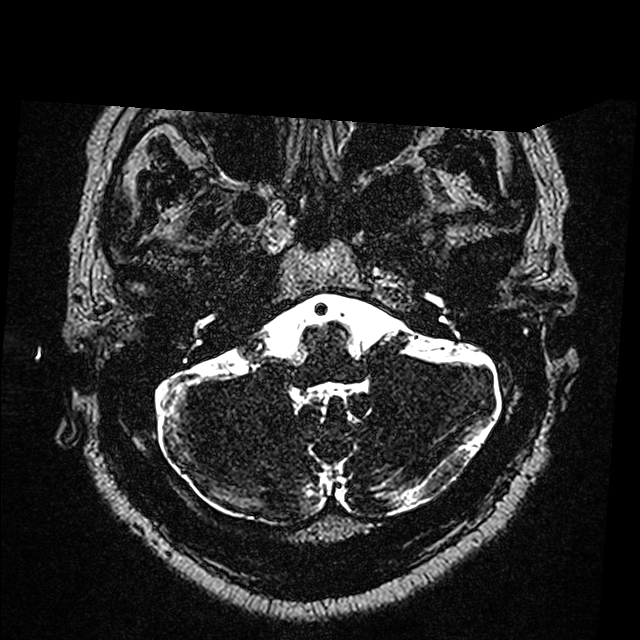
Axial 1.5 T MRI through the temporal bones and posterior fossa of a man; standard radiological display.
T2-weighted 3D SPACE, slice 30 of 72 (counted upward, 0.6 mm apart).
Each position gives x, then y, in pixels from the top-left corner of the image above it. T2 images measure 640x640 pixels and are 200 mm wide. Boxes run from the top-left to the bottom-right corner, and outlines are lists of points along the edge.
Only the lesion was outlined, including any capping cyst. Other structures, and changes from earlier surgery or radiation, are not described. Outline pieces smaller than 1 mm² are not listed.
Right vestibular schwannoma: box left=240, top=338, right=266, bottom=363. It measures 8.9 x 7.4 mm on this slice (longest diameter and the width at right angles to it). It is darker than the cerebrospinal fluid.
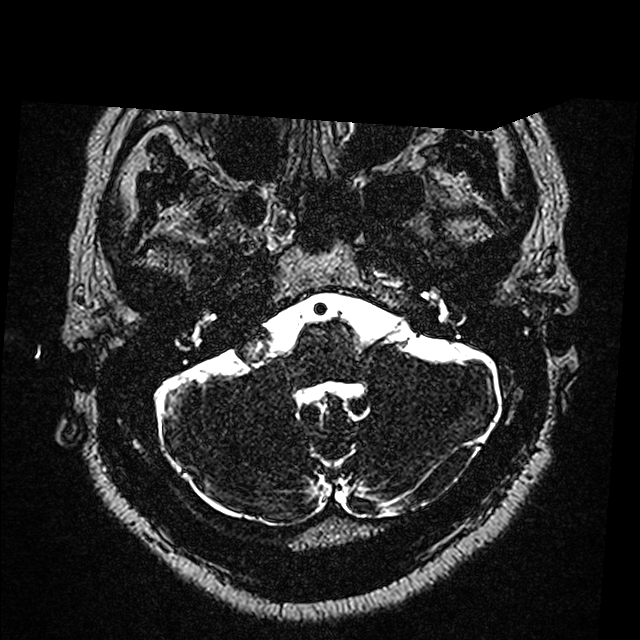
Slice 32 of 72.
Schwannoma, box left=235, top=326, right=271, bottom=364. It measures 13 x 10 mm on this slice (longest diameter and the width at right angles to it).
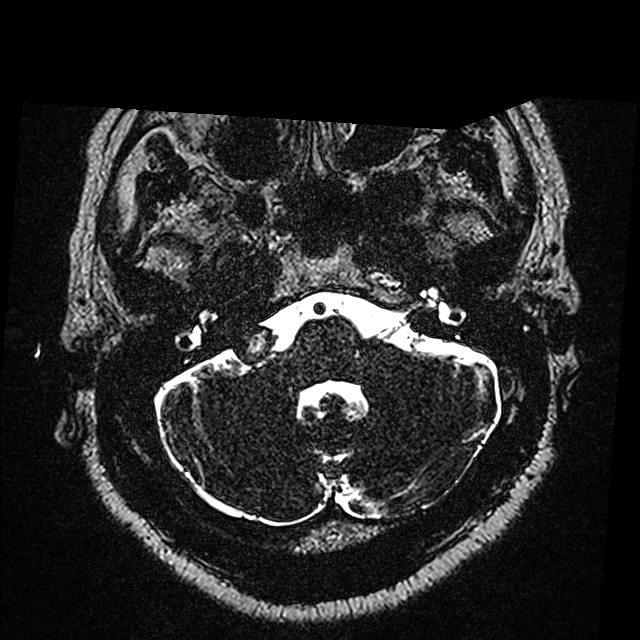
Slice 34 of 72.
Schwannoma, box left=234, top=323, right=275, bottom=367. It measures 14 x 13 mm on this slice (longest diameter and the width at right angles to it). Compared with the bright fluid it appears gray.
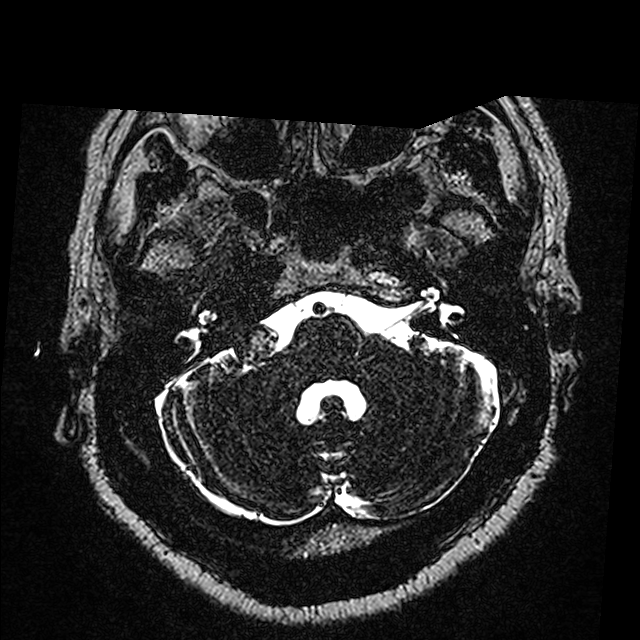
Slice 36 of 72.
Schwannoma, box left=223, top=324, right=278, bottom=363. It measures 17 x 13 mm on this slice (longest diameter and the width at right angles to it). It is darker than the cerebrospinal fluid.
These levels pass through the lower part of a right vestibular schwannoma that spans 11 mm from bottom to top.